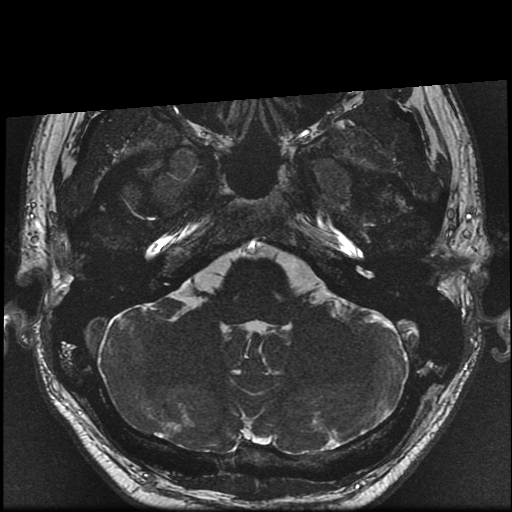
Axial MRI of the internal auditory canals at 1.5 T in a male patient, from routine clinical care. The patient's right is on the left of the image.
FIESTA image, slice 10/56 from the bottom; slice spacing 0.5 mm.
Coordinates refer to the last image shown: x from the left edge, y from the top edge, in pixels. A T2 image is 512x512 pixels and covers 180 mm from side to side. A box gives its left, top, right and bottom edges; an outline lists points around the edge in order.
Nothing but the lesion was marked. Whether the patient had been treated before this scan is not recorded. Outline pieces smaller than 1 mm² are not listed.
Acoustic neuroma (vestibular schwannoma) on the right, box left=183, top=285, right=195, bottom=295. It measures 5.2 x 3.7 mm on this slice (longest diameter and the width at right angles to it). This slice clips the lower edge of the tumor.
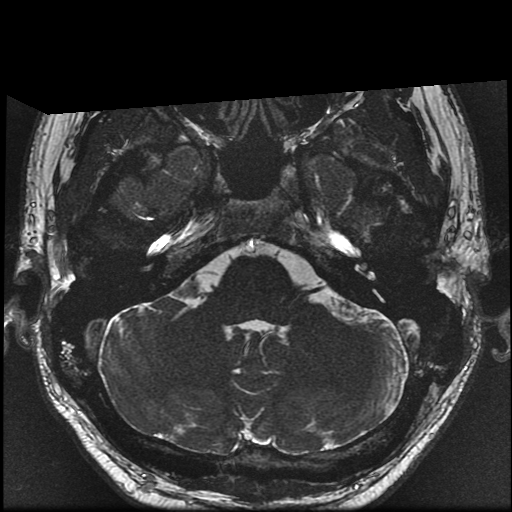
Slice 12 of 56, 1 mm higher.
The tumor on this image: outline [198, 284], [195, 283], [194, 281], [191, 281], [190, 283], [187, 283], [180, 290], [179, 295], [181, 297], [195, 298], [195, 296], [198, 293]. It measures 7.7 x 5.9 mm on this slice (longest diameter and the width at right angles to it). Compared with the bright fluid it appears gray.
These levels pass through the lower part of the tumor, which is 12 mm tall in all.